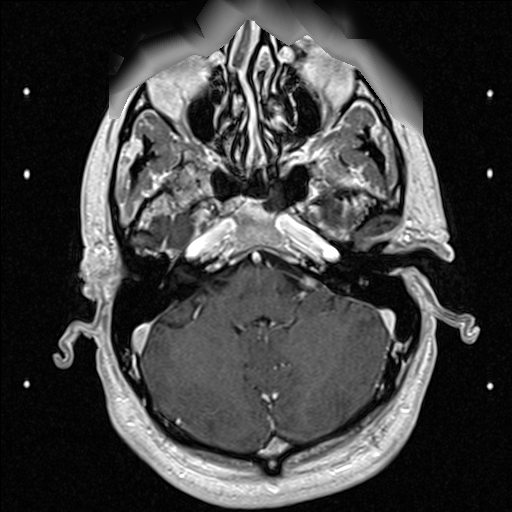
Axial MRI of the head at 1.5 T in a 52-year-old man, acquired for Gamma Knife radiosurgery planning. The patient's right is on the left of the image.
T1-weighted with contrast, slice 33 of 120 (counted upward, 1.5 mm apart).
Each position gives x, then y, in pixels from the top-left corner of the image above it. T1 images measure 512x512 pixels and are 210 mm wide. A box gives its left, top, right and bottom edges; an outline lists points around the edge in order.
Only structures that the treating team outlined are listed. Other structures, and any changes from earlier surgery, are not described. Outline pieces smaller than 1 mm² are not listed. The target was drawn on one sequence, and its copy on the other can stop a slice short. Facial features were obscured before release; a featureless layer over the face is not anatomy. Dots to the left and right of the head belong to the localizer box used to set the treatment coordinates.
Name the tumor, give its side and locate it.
Left acoustic neuroma (vestibular schwannoma): box {"left": 300, "top": 277, "right": 316, "bottom": 289}. Longest in-plane diameter 6.7 mm, perpendicular width 5.2 mm. It is bright after contrast. This slice clips the lower edge of the tumor.
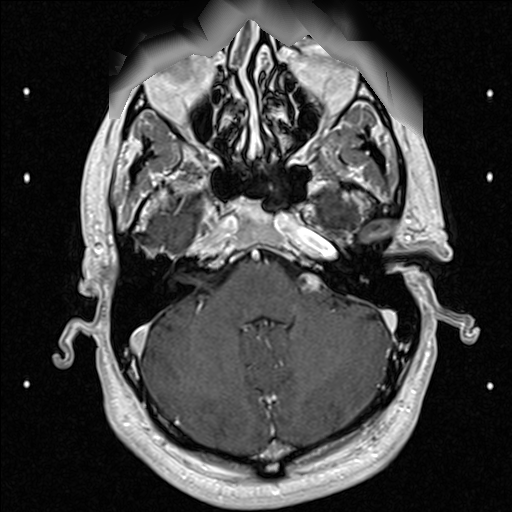
Slice 34 of 120, T1-weighted with contrast.
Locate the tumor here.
Tumor: box {"left": 297, "top": 273, "right": 324, "bottom": 293}. Longest in-plane diameter 11 mm, perpendicular width 8.2 mm. The enhancement is patchy, and part of the lesion stays darker.
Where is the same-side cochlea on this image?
Cochlea on the left, box {"left": 336, "top": 263, "right": 343, "bottom": 269}.
These levels pass through the lower part of a left acoustic neuroma (vestibular schwannoma) that spans 14 mm from bottom to top.
The shortest distance from the tumor to the cochlea, over all slices, is 3.3 mm.